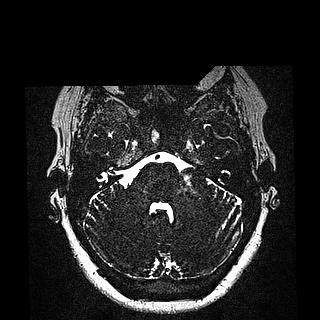
Routine MRI of the internal auditory meatuses and cerebellopontine angles, axial plane, 1.5 T, female patient. The patient's left is on the viewer's right.
T2-weighted 3D SPACE image, slice 33/64 from the bottom; slice spacing 0.7 mm.
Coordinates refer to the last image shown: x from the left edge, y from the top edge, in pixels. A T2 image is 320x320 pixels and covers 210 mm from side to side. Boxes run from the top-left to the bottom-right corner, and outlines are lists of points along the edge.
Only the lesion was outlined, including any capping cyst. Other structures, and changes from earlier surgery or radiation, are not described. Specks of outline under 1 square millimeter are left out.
There is a left-sided vestibular schwannoma (acoustic neuroma), outline (184 168), (181 171), (181 174), (177 182), (180 191), (188 199), (192 200), (201 198), (206 190), (205 177), (212 172), (211 169), (205 170), (203 168), (195 169), (193 167). It measures 25 x 22 mm on this slice (longest diameter and the width at right angles to it). Its signal is lower than that of CSF on this sequence.
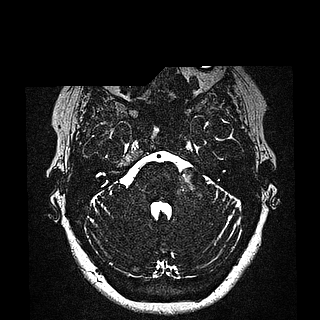
Slice 35 of 64, 1.4 mm higher.
Tumor: outline (184 168), (180 174), (181 186), (191 199), (193 200), (201 199), (207 194), (209 190), (209 186), (205 181), (205 179), (203 178), (203 170), (200 168), (193 168), (193 167). It measures 23 x 18 mm on this slice (longest diameter and the width at right angles to it).
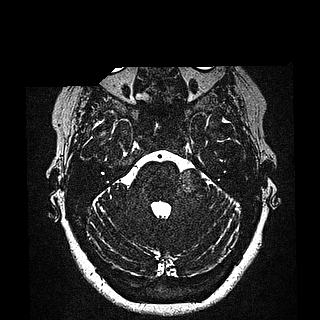
Slice 37 of 64, 1.4 mm higher.
Tumor: outline (189 168), (189 169), (186 169), (180 175), (179 188), (184 193), (187 199), (198 200), (206 196), (207 194), (205 180), (201 177), (200 173), (197 170). It measures 22 x 17 mm on this slice (longest diameter and the width at right angles to it). Its signal is lower than that of CSF on this sequence.
These levels pass through the middle part of a left vestibular schwannoma (acoustic neuroma) that spans 18 mm from bottom to top.